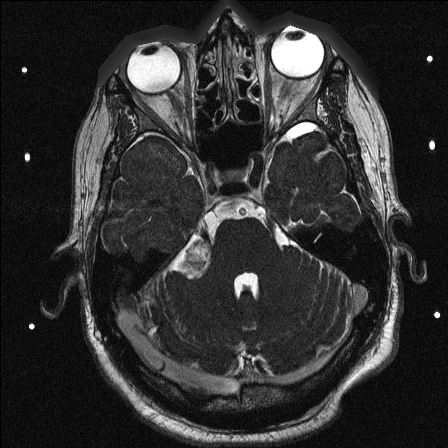
MRI through the posterior fossa, axial plane, 1.5 T. 51-year-old male patient; planning study for stereotactic radiosurgery. Anterior is up and the patient's left is on the viewer's right.
Heavily T2-weighted 3D CISS image, slice 35/80 from the bottom; slice spacing 1.5 mm.
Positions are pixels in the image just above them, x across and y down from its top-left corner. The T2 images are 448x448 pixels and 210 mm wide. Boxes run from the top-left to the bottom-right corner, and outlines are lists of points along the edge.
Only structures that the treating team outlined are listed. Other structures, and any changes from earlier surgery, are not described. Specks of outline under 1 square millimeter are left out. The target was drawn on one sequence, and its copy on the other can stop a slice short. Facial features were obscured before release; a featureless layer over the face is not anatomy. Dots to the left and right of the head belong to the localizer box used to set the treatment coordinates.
On the patient's right side there is a vestibular schwannoma (acoustic neuroma): box (x1=179 y1=241 x2=211 y2=279). Longest in-plane diameter 19 mm, perpendicular width 13 mm.
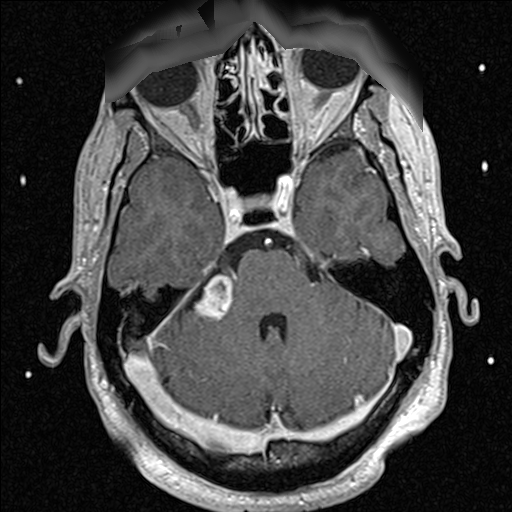
Contrast-enhanced T1-weighted image at about the same level (slice 48 of 120).
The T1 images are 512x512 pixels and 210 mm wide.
The tumor on this image: box (x1=195 y1=276 x2=233 y2=320). Longest in-plane diameter 19 mm, perpendicular width 14 mm. It is bright after contrast.
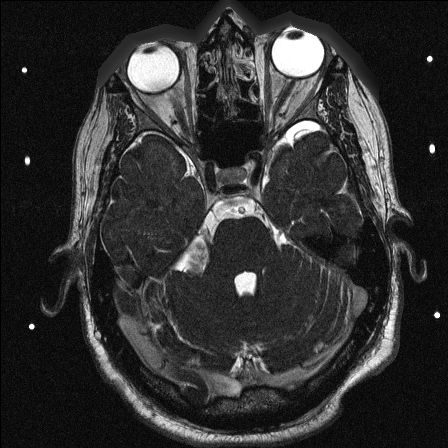
Slice 36 of 80, heavily T2-weighted 3D CISS.
The tumor on this image: box (x1=187 y1=244 x2=208 y2=273). Longest in-plane diameter 14 mm, perpendicular width 10 mm.
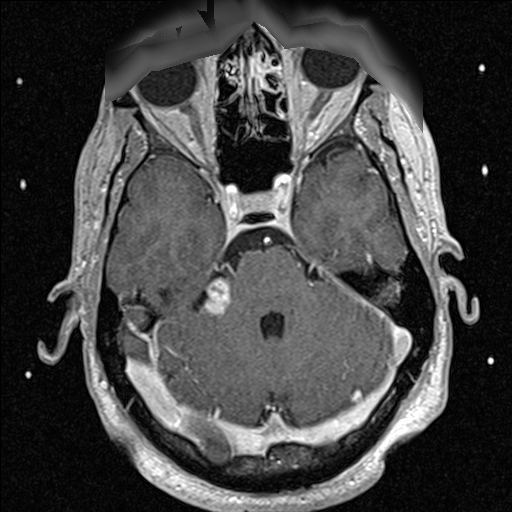
Contrast-enhanced T1-weighted image at about the same level (slice 49 of 120).
The tumor on this image: box (x1=205 y1=280 x2=230 y2=315). Longest in-plane diameter 15 mm, perpendicular width 11 mm.
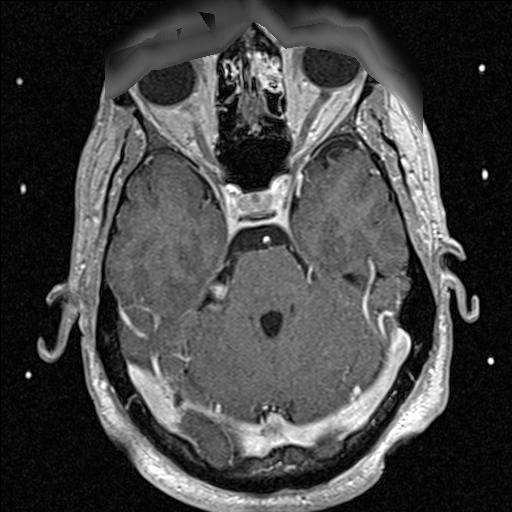
Slice 50 of 120, contrast-enhanced T1-weighted.
The tumor on this image: box (x1=212 y1=286 x2=224 y2=298). Longest in-plane diameter 5.4 mm, perpendicular width 4.6 mm. This is the highest slice with a tumor outline.
These levels pass through the upper part of a right vestibular schwannoma (acoustic neuroma) that spans 18 mm from bottom to top.